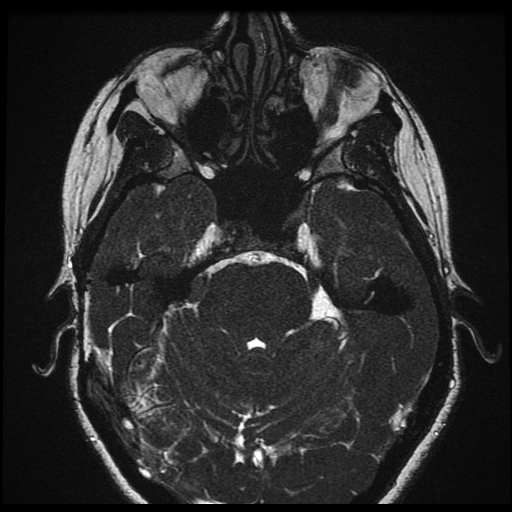
Routine MRI of the internal auditory meatuses and cerebellopontine angles, axial plane, 1.5 T, female patient. The patient's left is on the viewer's right.
High-resolution T2-weighted (FIESTA), slice 58 of 84 (counted upward, 0.5 mm apart).
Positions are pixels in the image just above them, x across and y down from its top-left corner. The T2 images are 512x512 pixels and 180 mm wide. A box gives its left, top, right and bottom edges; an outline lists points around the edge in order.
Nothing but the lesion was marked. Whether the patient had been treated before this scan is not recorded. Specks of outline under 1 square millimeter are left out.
There is a right-sided vestibular schwannoma (acoustic neuroma), outline [205,276], [197,277], [194,280], [194,282], [191,284], [192,295], [189,297], [189,300], [191,302], [197,302], [201,299], [203,291], [204,291], [204,283], [207,280], [207,278]. Longest in-plane diameter 10 mm, perpendicular width 5.5 mm. It is darker than the cerebrospinal fluid.
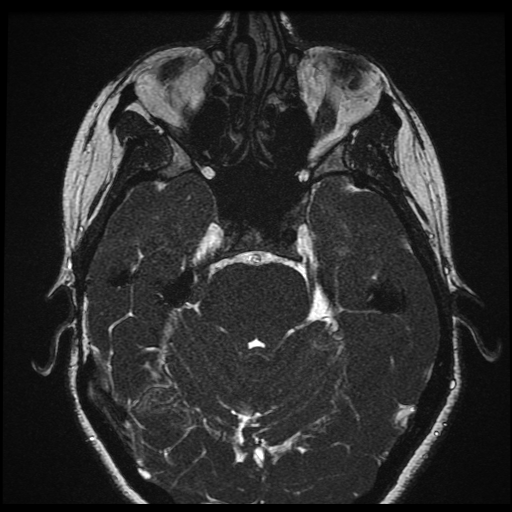
Slice 60 of 84.
Tumor: box {"left": 189, "top": 280, "right": 206, "bottom": 302}. Longest in-plane diameter 8.9 mm, perpendicular width 4.1 mm.
These levels pass through the upper part of a right vestibular schwannoma (acoustic neuroma) that spans 20 mm from bottom to top.